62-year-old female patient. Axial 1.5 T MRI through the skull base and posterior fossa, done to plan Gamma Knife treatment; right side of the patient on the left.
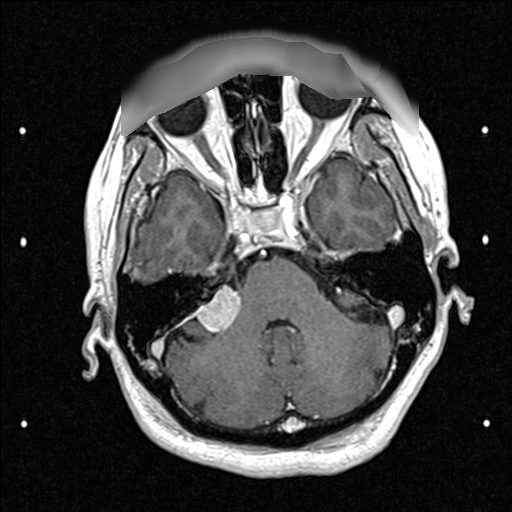
Contrast-enhanced T1-weighted, slice 38 of 120 (counted upward, 1.5 mm apart).
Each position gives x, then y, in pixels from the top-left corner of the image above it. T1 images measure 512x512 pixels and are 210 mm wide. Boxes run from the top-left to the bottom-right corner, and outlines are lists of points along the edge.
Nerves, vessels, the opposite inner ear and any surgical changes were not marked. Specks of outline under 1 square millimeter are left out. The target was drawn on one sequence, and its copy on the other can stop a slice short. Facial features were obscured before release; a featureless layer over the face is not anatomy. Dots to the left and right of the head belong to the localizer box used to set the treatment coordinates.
Right vestibular schwannoma (acoustic neuroma): outline (205, 326), (200, 318), (200, 313), (202, 308), (213, 300), (221, 289), (226, 287), (232, 289), (237, 298), (238, 313), (234, 322), (224, 329), (211, 329). It measures 19 x 14 mm on this slice (longest diameter and the width at right angles to it). The lesion enhances fairly homogeneously.
This level passes through the middle part of the tumor, which is 21 mm tall in all.